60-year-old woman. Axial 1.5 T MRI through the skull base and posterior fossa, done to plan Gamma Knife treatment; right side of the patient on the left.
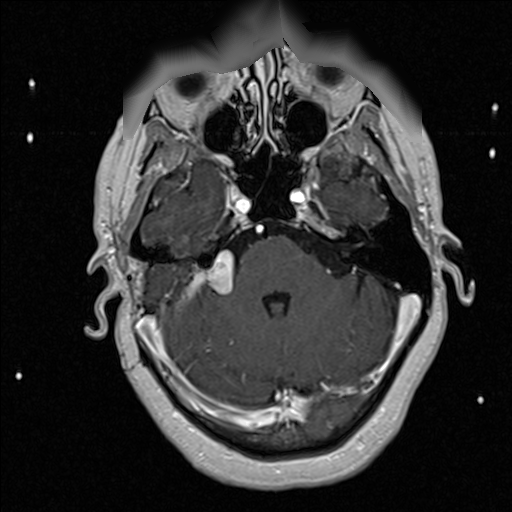
Slice 35 of 120, contrast-enhanced T1-weighted 3D gradient-echo (1.5 mm spacing, numbered from below).
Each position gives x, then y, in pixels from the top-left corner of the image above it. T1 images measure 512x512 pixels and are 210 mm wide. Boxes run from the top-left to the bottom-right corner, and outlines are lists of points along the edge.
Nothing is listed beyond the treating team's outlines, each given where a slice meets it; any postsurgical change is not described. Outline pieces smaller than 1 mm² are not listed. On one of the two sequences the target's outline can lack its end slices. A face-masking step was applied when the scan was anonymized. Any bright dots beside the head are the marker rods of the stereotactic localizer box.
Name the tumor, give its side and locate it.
Acoustic neuroma (vestibular schwannoma) on the right, box (x1=207 y1=250 x2=234 y2=294). On this slice it is 18 mm along its longest axis and 11 mm across. Enhancement is strong and mostly uniform.
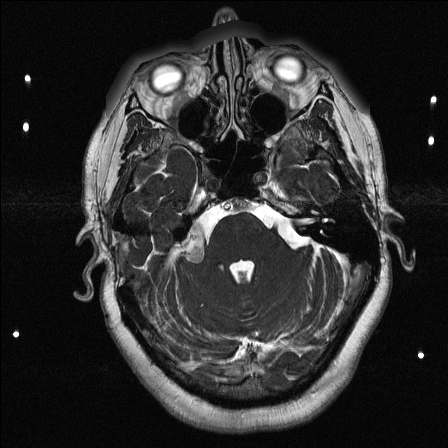
Nearly the same level, thin-slice T2-weighted CISS, slice 24/80.
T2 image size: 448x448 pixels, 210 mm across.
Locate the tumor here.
The tumor on this image: box (x1=182 y1=227 x2=204 y2=263). On this slice it is 17 mm along its longest axis and 11 mm across.
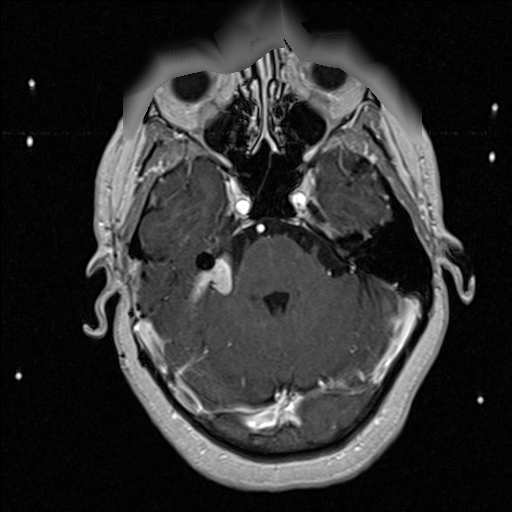
Next slice up, contrast-enhanced T1-weighted 3D gradient-echo (36 of 120).
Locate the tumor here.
The tumor on this image: box (x1=209 y1=258 x2=232 y2=294). On this slice it is 15 mm along its longest axis and 9.5 mm across.
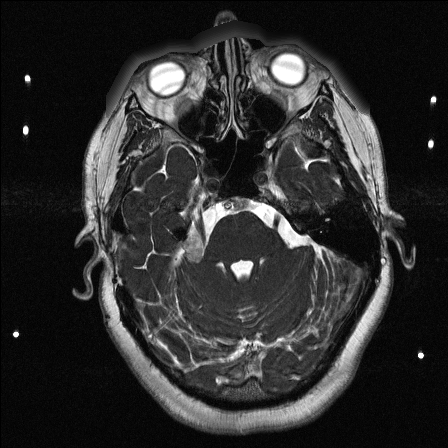
Nearly the same level, thin-slice T2-weighted CISS, slice 25/80.
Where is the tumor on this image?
The tumor on this image: box (x1=183 y1=232 x2=203 y2=262). On this slice it is 14 mm along its longest axis and 8.9 mm across. Its signal is lower than that of CSF on this sequence.
These levels pass through the upper part of a right acoustic neuroma (vestibular schwannoma) that spans 20 mm from bottom to top.